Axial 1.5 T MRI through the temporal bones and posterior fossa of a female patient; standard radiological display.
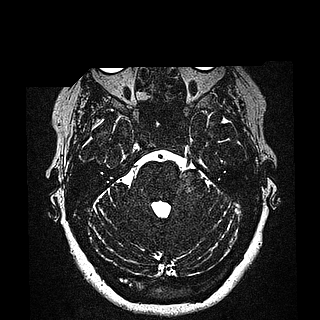
Heavily T2-weighted, slice 38 of 64 (counted upward, 0.7 mm apart).
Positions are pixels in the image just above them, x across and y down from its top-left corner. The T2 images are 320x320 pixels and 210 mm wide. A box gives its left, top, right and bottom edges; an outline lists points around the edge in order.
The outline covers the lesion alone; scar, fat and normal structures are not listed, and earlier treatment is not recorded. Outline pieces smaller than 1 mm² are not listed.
Acoustic neuroma (vestibular schwannoma) on the left, box left=179, top=169, right=208, bottom=199. On this slice it is 22 mm along its longest axis and 17 mm across. Its signal is lower than that of CSF on this sequence.
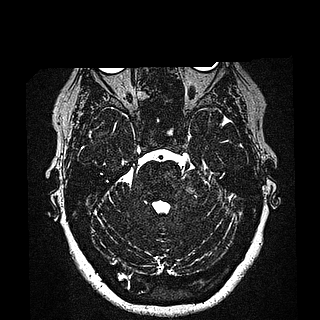
Slice 40 of 64.
Tumor: box left=180, top=170, right=207, bottom=196. On this slice it is 19 mm along its longest axis and 15 mm across.
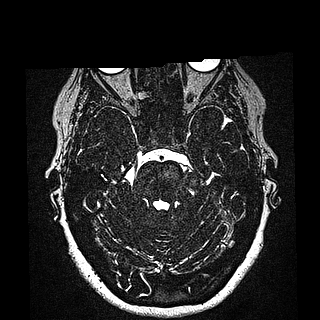
Slice 42 of 64.
Tumor: box left=183, top=172, right=200, bottom=189. On this slice it is 12 mm along its longest axis and 11 mm across. Its signal is lower than that of CSF on this sequence.
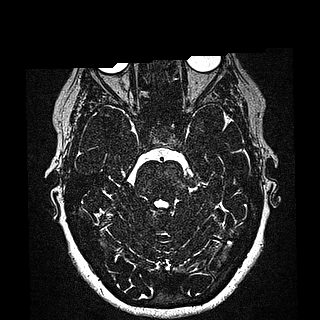
Slice 44 of 64.
Tumor: box left=186, top=177, right=198, bottom=188. On this slice it is 9 mm along its longest axis and 8.2 mm across. Compared with the bright fluid it appears gray.
These levels pass through the upper part of the tumor, which is 18 mm tall in all.